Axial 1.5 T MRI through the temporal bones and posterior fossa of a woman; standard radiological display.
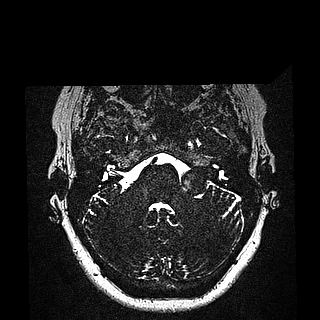
T2-weighted 3D SPACE, slice 30 of 64 (counted upward, 0.7 mm apart).
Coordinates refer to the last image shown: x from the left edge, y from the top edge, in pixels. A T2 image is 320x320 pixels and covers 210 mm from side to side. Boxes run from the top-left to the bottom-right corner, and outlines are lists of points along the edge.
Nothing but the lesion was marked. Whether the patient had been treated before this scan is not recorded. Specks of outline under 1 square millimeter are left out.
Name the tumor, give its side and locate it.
Vestibular schwannoma on the left, box (x1=180 y1=167 x2=217 y2=196). Longest in-plane diameter 26 mm, perpendicular width 18 mm. Compared with the bright fluid it appears gray.
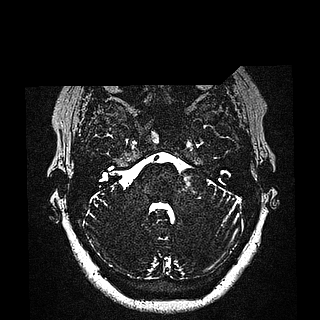
1.4 mm higher: slice 32/64.
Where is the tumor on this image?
Tumor: box (x1=178 y1=165 x2=216 y2=199). Longest in-plane diameter 29 mm, perpendicular width 20 mm.
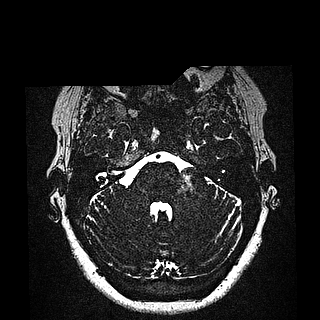
1.4 mm higher: slice 34/64.
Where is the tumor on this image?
Tumor: box (x1=178 y1=168 x2=208 y2=199). Longest in-plane diameter 23 mm, perpendicular width 19 mm. It is darker than the cerebrospinal fluid.
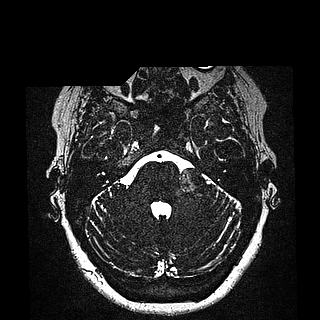
1.4 mm higher: slice 36/64.
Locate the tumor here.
Tumor: box (x1=179 y1=167 x2=209 y2=200). Longest in-plane diameter 22 mm, perpendicular width 20 mm. Its signal is lower than that of CSF on this sequence.
Left vestibular schwannoma, 29 x 20 mm at its widest on T2, 18 mm craniocaudally; volume 3.5 cm³.